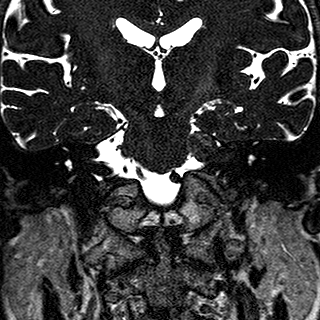
Routine clinical MRI of the inner ear region (coronal, 1.5 T), woman; right side of the patient on the left.
Slice 46 of 80, T2-weighted 3D DRIVE (0.6 mm spacing, numbered from anterior to posterior).
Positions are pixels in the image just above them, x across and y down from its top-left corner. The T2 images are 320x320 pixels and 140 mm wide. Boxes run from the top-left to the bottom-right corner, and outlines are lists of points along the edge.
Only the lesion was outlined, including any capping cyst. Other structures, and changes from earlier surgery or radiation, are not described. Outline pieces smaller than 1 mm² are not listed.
Vestibular schwannoma on the left, box x1=189, y1=132, x2=236, y2=164. Longest in-plane diameter 22 mm, perpendicular width 12 mm. It is darker than the cerebrospinal fluid.
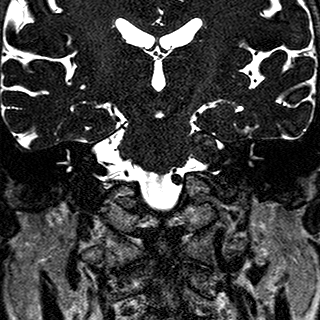
Slice 48 of 80.
Schwannoma, box x1=190, y1=131, x2=235, y2=165. Longest in-plane diameter 22 mm, perpendicular width 13 mm. It is darker than the cerebrospinal fluid.
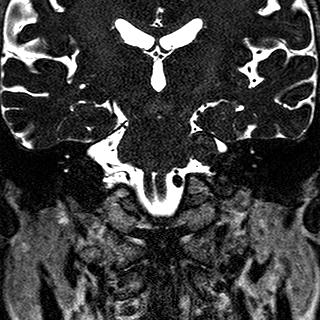
Slice 50 of 80.
Schwannoma, outline (x=191, y=136), (x=189, y=143), (x=191, y=144), (x=190, y=148), (x=193, y=155), (x=199, y=162), (x=214, y=165), (x=221, y=162), (x=233, y=161), (x=233, y=157), (x=223, y=157), (x=219, y=155), (x=218, y=149), (x=216, y=149), (x=215, y=141), (x=211, y=135), (x=206, y=134), (x=204, y=131), (x=197, y=131), (x=193, y=136). Longest in-plane diameter 21 mm, perpendicular width 13 mm. Its signal is lower than that of CSF on this sequence.
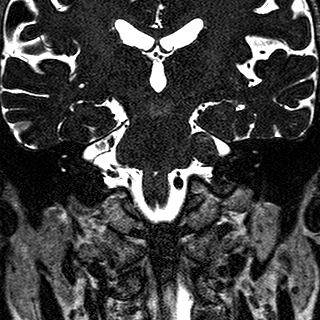
Slice 52 of 80.
Schwannoma, outline (x=192, y=136), (x=191, y=143), (x=189, y=144), (x=191, y=144), (x=191, y=149), (x=194, y=152), (x=195, y=158), (x=199, y=162), (x=207, y=165), (x=214, y=165), (x=218, y=162), (x=230, y=161), (x=229, y=159), (x=220, y=158), (x=218, y=156), (x=218, y=149), (x=216, y=149), (x=212, y=137), (x=203, y=132), (x=197, y=132). Longest in-plane diameter 20 mm, perpendicular width 12 mm. Its signal is lower than that of CSF on this sequence.
These levels pass through the middle part of a left vestibular schwannoma that spans 16 mm from front to back.